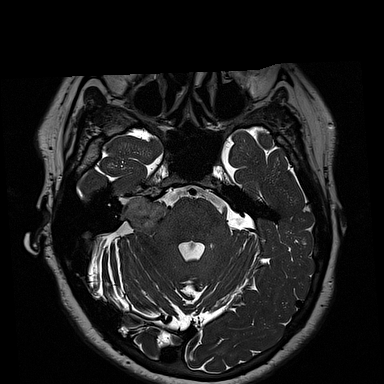
Routine clinical MRI of the inner ear region (axial, 3 T), woman; right side of the patient on the left.
Heavily T2-weighted image, slice 42/60 from the bottom; slice spacing 0.5 mm.
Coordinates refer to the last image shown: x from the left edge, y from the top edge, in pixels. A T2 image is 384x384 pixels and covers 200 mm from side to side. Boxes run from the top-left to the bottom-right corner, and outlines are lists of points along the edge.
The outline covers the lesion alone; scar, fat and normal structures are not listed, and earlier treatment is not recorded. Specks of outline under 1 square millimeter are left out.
There is a right-sided vestibular schwannoma (acoustic neuroma), outline (x=132, y=199), (x=123, y=208), (x=126, y=220), (x=134, y=229), (x=142, y=233), (x=150, y=235), (x=154, y=234), (x=170, y=214), (x=170, y=207), (x=166, y=207), (x=163, y=203), (x=151, y=202), (x=147, y=199). On this slice it is 25 mm along its longest axis and 18 mm across. Compared with the bright fluid it appears gray.
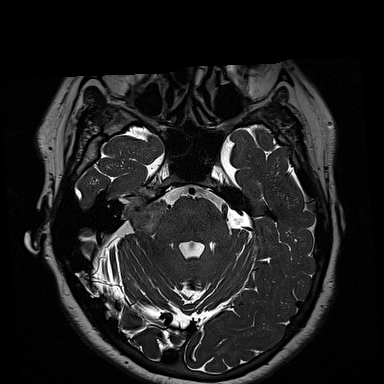
Slice 44 of 60.
The tumor on this image: outline (x=134, y=200), (x=126, y=207), (x=127, y=218), (x=130, y=220), (x=132, y=228), (x=141, y=235), (x=153, y=234), (x=166, y=216), (x=167, y=205), (x=165, y=203), (x=148, y=204), (x=144, y=199). On this slice it is 22 mm along its longest axis and 20 mm across. Its signal is lower than that of CSF on this sequence.
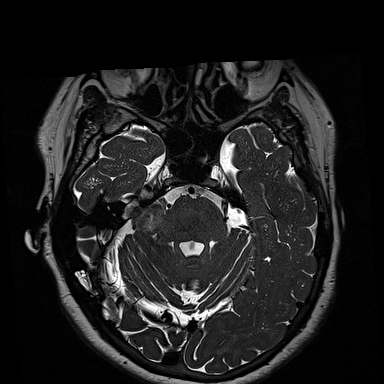
Slice 46 of 60.
The tumor on this image: outline (x=129, y=208), (x=128, y=215), (x=130, y=217), (x=133, y=217), (x=134, y=225), (x=145, y=233), (x=150, y=234), (x=157, y=233), (x=161, y=229), (x=164, y=221), (x=166, y=220), (x=164, y=210), (x=159, y=205), (x=151, y=205), (x=148, y=209), (x=141, y=209), (x=140, y=206), (x=133, y=206), (x=132, y=208). On this slice it is 20 mm along its longest axis and 16 mm across.
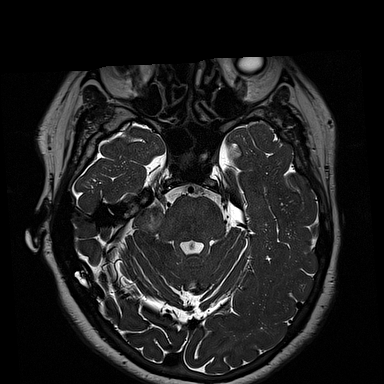
Slice 48 of 60.
The tumor on this image: outline (x=161, y=208), (x=155, y=207), (x=155, y=208), (x=145, y=209), (x=137, y=218), (x=136, y=225), (x=138, y=227), (x=140, y=227), (x=141, y=229), (x=147, y=231), (x=150, y=234), (x=157, y=233), (x=165, y=220), (x=165, y=216), (x=164, y=216). On this slice it is 16 mm along its longest axis and 14 mm across.
The tumor is at its widest on slice 42: 25 x 18 mm. Over all slices it is 18 mm tall, with a volume of 3.8 cm³.